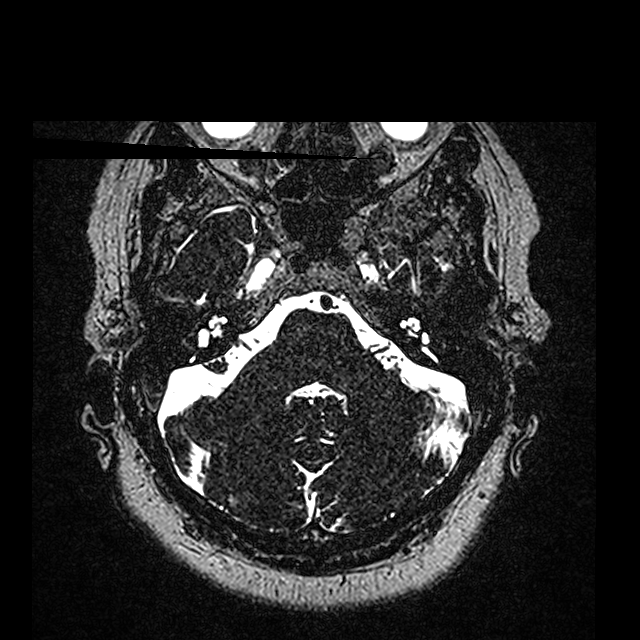
Axial MRI of the internal auditory canals at 1.5 T in a woman, from routine clinical care. The patient's right is on the left of the image.
Slice 33 of 72, T2-weighted 3D SPACE (0.6 mm spacing, numbered from below).
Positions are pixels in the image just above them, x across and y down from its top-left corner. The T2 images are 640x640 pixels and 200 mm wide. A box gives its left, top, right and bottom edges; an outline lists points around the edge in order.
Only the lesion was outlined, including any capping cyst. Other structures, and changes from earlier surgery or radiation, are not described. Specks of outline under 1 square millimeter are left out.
There is a right-sided vestibular schwannoma, box x1=222, y1=331, x2=239, y2=344. On this slice it is 6 mm along its longest axis and 3.6 mm across. This slice clips the lower edge of the tumor.
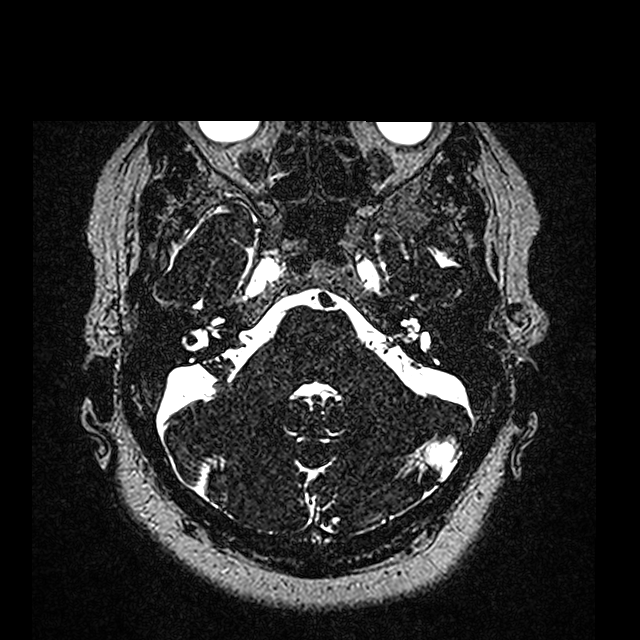
Slice 35 of 72.
Tumor: box x1=219, y1=328, x2=244, y2=348. On this slice it is 8.9 mm along its longest axis and 6.2 mm across. It is darker than the cerebrospinal fluid.
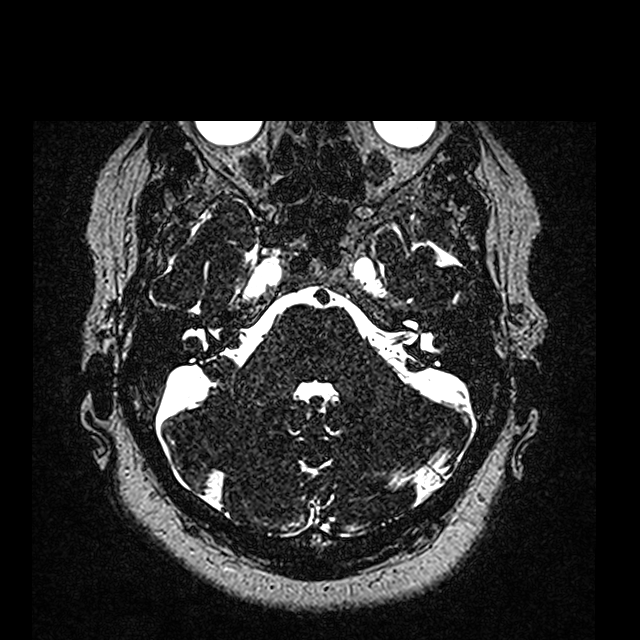
Slice 37 of 72.
Tumor: box x1=221, y1=329, x2=241, y2=350. On this slice it is 7.7 mm along its longest axis and 7.1 mm across. Compared with the bright fluid it appears gray.
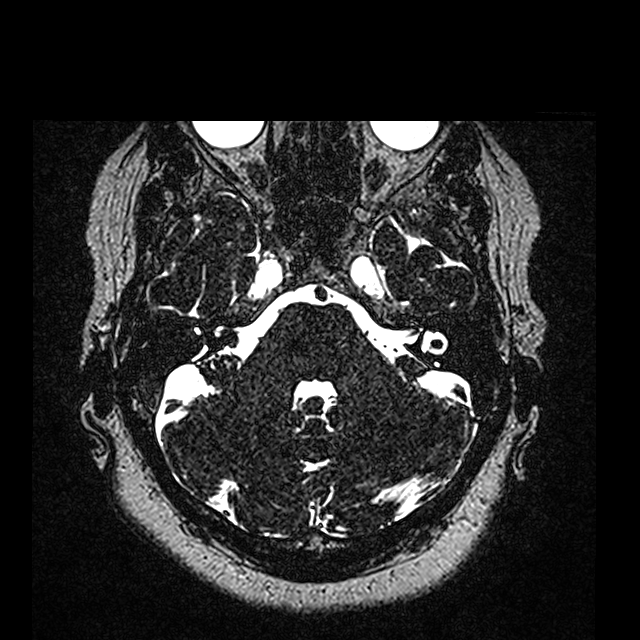
Slice 39 of 72.
Tumor: box x1=221, y1=328, x2=238, y2=349. On this slice it is 7.6 mm along its longest axis and 5.2 mm across.
Largest axial size 8.9 x 6.2 mm, craniocaudal extent 4.8 mm, volume 0.13 cm³ (from the T2 outlines on all slices).